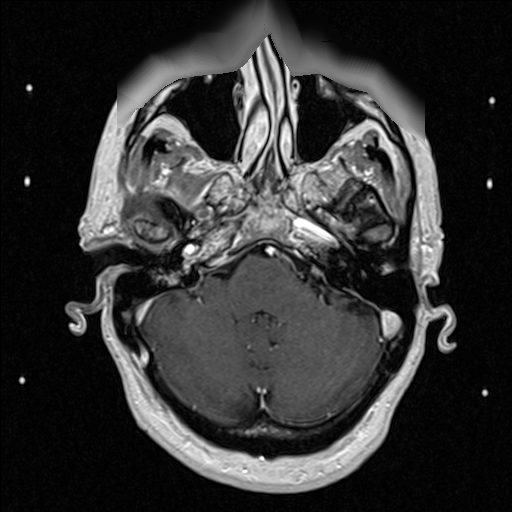
Stereotactic planning MRI (1.5 T), axial, 70-year-old female patient. Standard radiological display.
Post-gadolinium T1-weighted, slice 43 of 120 (counted upward, 1.5 mm apart).
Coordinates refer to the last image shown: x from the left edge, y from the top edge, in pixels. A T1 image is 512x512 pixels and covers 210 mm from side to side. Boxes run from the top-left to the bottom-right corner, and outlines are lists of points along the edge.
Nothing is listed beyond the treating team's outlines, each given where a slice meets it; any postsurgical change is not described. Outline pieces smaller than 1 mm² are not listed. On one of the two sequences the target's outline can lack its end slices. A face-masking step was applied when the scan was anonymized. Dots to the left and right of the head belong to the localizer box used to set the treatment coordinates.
Left vestibular schwannoma: box {"left": 312, "top": 267, "right": 320, "bottom": 274}. Longest in-plane diameter 3.7 mm, perpendicular width 2.8 mm. It enhances and is brighter than brain. This slice clips the lower edge of the tumor.
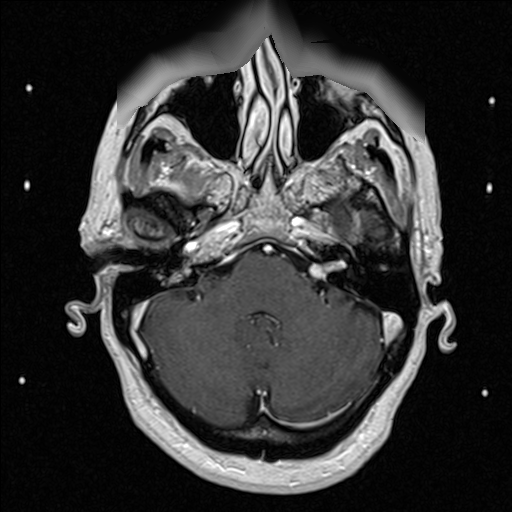
Post-gadolinium T1-weighted, one slice higher (44/120).
The tumor on this image: outline [309,271], [310,267], [314,263], [322,266], [331,262], [340,260], [344,261], [347,265], [345,268], [327,273], [323,275], [322,277], [320,278], [316,278], [312,276]. Longest in-plane diameter 16 mm, perpendicular width 6.4 mm. It enhances and is brighter than brain.
These levels pass through the lower part of a left vestibular schwannoma that spans 9 mm from bottom to top.